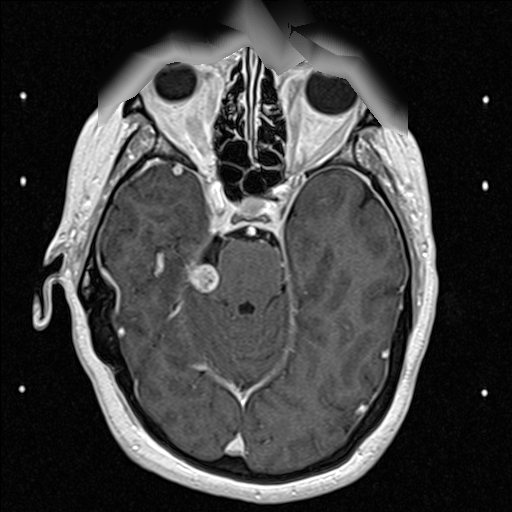
Stereotactic planning MRI (1.5 T), axial, 62-year-old woman. Standard radiological display.
Contrast-enhanced T1-weighted image, slice 49/120 from the bottom; slice spacing 1.5 mm.
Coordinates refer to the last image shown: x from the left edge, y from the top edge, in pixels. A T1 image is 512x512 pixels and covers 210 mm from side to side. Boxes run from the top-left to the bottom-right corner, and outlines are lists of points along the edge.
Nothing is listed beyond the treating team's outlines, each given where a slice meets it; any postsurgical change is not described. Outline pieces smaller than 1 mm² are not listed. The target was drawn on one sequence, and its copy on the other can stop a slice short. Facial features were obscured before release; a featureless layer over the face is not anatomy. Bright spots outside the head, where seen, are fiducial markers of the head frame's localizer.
Acoustic neuroma (vestibular schwannoma) on the right, box left=189, top=264, right=219, bottom=292. On this slice it is 12 mm along its longest axis and 12 mm across. The lesion enhances.
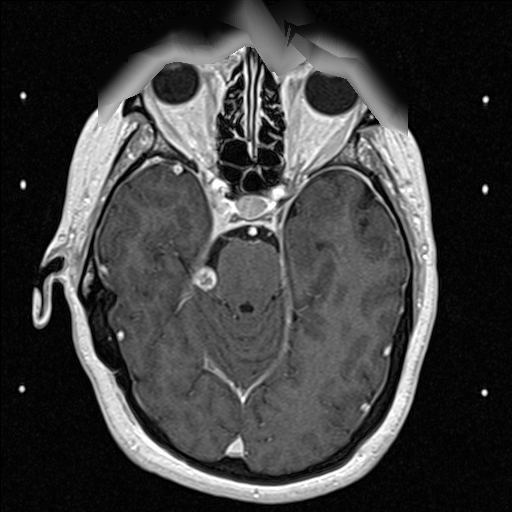
Next slice up, contrast-enhanced T1-weighted (50 of 120).
The tumor on this image: box left=192, top=267, right=217, bottom=291. On this slice it is 10 mm along its longest axis and 10 mm across. It enhances unevenly, with darker areas inside.
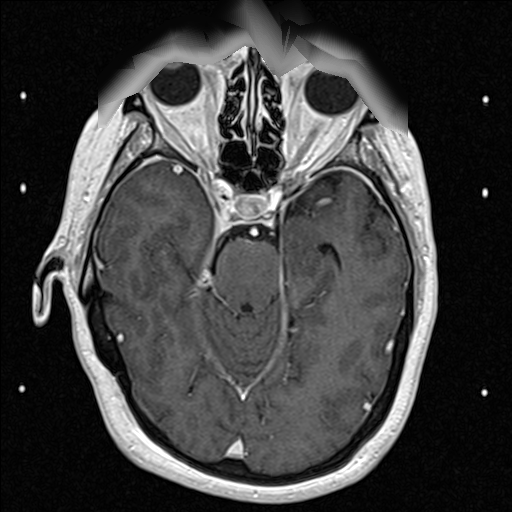
Next slice up, contrast-enhanced T1-weighted (51 of 120).
The tumor on this image: box left=197, top=268, right=213, bottom=287. On this slice it is 8.2 mm along its longest axis and 6.5 mm across.
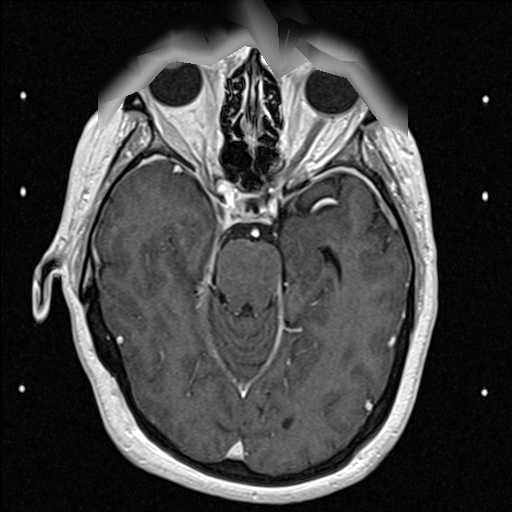
Next slice up, contrast-enhanced T1-weighted (52 of 120).
The tumor on this image: box left=203, top=275, right=211, bottom=283. On this slice it is 3.3 mm along its longest axis and 3.2 mm across. This is the highest slice with a tumor outline.
These levels pass through the upper part of a right acoustic neuroma (vestibular schwannoma) that spans 22 mm from bottom to top.